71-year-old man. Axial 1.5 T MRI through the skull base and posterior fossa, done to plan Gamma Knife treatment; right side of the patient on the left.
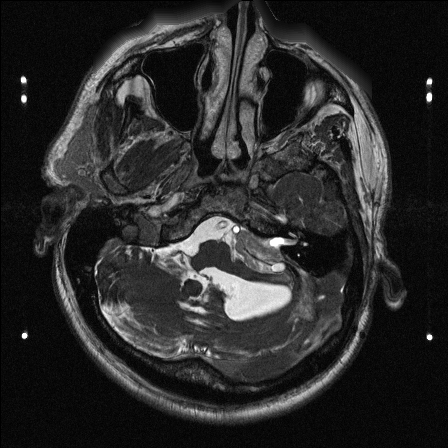
Slice 21 of 80, heavily T2-weighted 3D CISS (1.5 mm spacing, numbered from below).
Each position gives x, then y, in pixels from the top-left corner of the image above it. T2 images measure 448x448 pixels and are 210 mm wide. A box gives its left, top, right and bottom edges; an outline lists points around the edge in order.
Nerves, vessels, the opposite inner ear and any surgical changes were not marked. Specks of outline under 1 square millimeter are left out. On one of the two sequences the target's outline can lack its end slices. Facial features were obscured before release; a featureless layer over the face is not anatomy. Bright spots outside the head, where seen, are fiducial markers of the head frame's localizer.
Left vestibular schwannoma: outline (280 264), (270 273), (251 270), (236 249), (235 243), (237 234), (248 229), (263 237), (282 239), (285 243), (280 250), (283 257). Longest in-plane diameter 25 mm, perpendicular width 20 mm.
The left cochlea: box {"x1": 288, "y1": 232, "x2": 297, "y2": 238}.
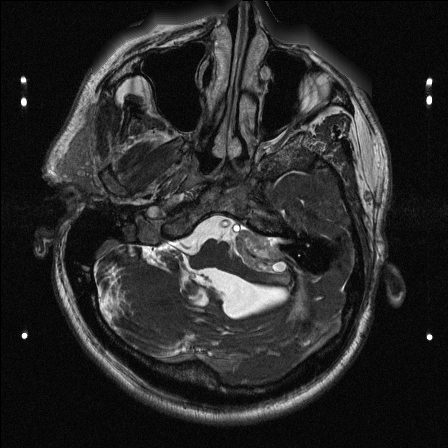
Heavily T2-weighted 3D CISS, one slice higher (22/80).
The tumor on this image: outline (285 256), (273 271), (258 271), (248 265), (238 254), (236 246), (237 235), (242 230), (247 229), (264 236), (277 238), (281 242), (280 247). Longest in-plane diameter 25 mm, perpendicular width 18 mm.
These levels pass through the middle part of the tumor, which is 27 mm tall in all.
The shortest distance from the tumor to the cochlea, over all slices, is 3.3 mm.